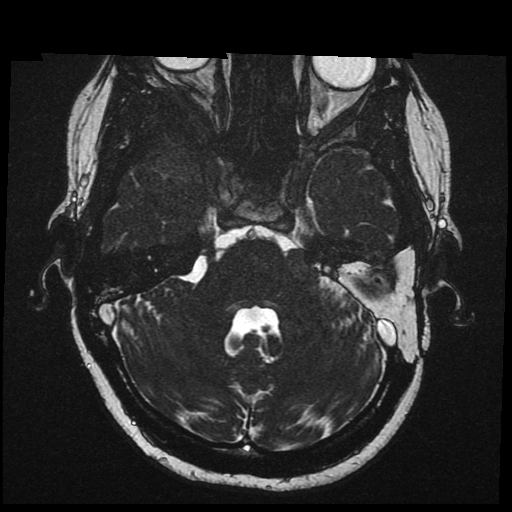
Axial MRI of the internal auditory canals at 1.5 T in a female patient, from routine clinical care. The patient's right is on the left of the image.
Slice 42 of 64, high-resolution T2-weighted (FIESTA) (0.5 mm spacing, numbered from below).
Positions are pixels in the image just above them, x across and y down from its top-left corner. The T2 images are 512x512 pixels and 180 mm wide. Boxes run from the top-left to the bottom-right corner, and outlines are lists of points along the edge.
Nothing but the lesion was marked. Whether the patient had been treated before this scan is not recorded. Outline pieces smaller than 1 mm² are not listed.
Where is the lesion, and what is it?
Left vestibular schwannoma: outline [290, 250], [289, 255], [288, 255], [288, 266], [293, 276], [300, 280], [319, 280], [318, 270], [315, 270], [314, 268], [308, 266], [304, 262], [303, 249]. On this slice it is 15 mm along its longest axis and 9.1 mm across. Its signal is lower than that of CSF on this sequence.
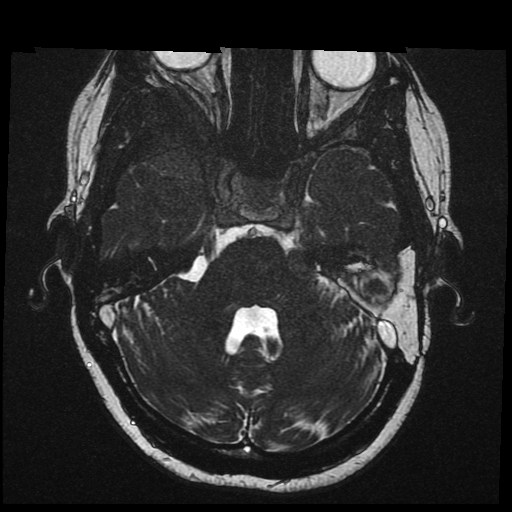
Slice 44 of 64.
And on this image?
Schwannoma, outline [291, 250], [288, 254], [288, 265], [289, 265], [289, 268], [290, 268], [291, 272], [301, 278], [304, 278], [304, 279], [313, 279], [313, 273], [311, 270], [309, 270], [304, 265], [303, 259], [301, 257], [301, 254], [300, 254], [299, 250]. On this slice it is 13 mm along its longest axis and 6.9 mm across. It is darker than the cerebrospinal fluid.
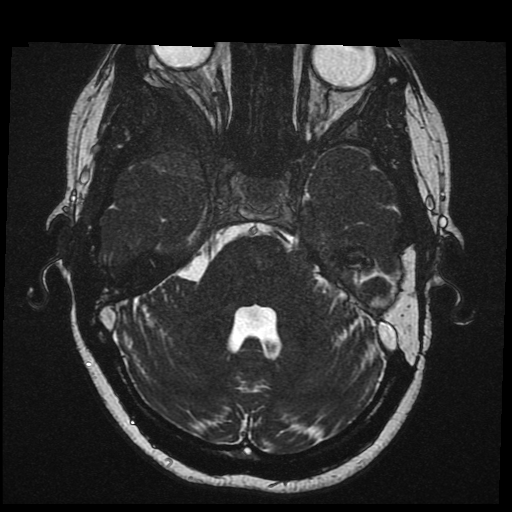
Slice 46 of 64.
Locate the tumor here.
Schwannoma, outline [291, 251], [289, 253], [289, 262], [291, 264], [293, 272], [304, 278], [308, 279], [312, 278], [314, 267], [312, 263], [307, 259], [308, 251], [306, 251], [305, 249], [296, 249], [294, 251]. On this slice it is 12 mm along its longest axis and 8.6 mm across. It is darker than the cerebrospinal fluid.
These levels pass through the upper part of the tumor, which is 18 mm tall in all.